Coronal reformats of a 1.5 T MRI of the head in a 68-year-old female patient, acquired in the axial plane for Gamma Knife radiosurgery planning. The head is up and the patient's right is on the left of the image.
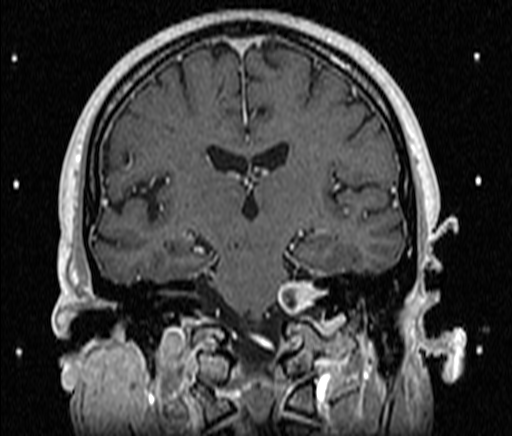
Coronal view 1/3 (anterior first), post-gadolinium T1-weighted.
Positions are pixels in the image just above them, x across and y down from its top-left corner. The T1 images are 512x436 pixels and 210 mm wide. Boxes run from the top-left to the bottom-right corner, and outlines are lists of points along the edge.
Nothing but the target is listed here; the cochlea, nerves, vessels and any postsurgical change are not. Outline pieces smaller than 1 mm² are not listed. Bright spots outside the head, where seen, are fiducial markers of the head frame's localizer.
On the patient's left side there is a vestibular schwannoma (acoustic neuroma): box x1=277, y1=280, x2=327, y2=313. Transverse 21 mm, craniocaudal 14 mm in this plane. Enhancement is heterogeneous, with some poorly enhancing parts.
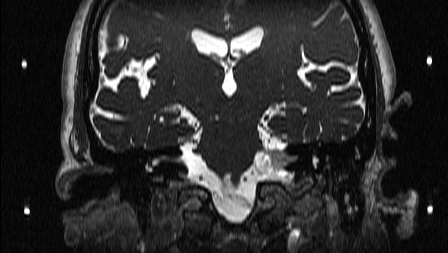
Thin-slice T2-weighted CISS, same coronal plane.
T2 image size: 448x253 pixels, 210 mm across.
The tumor on this image: box x1=253, y1=148, x2=297, y2=177. Transverse 21 mm, craniocaudal 14 mm in this plane.
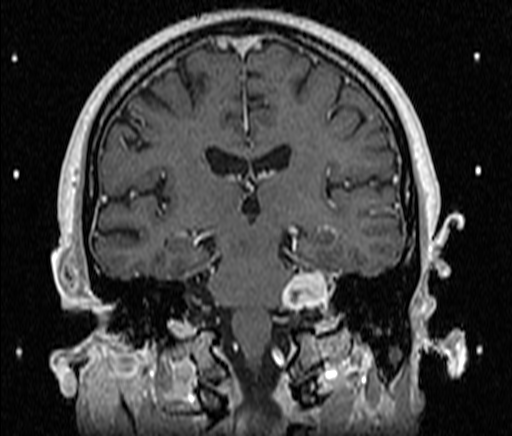
Coronal view 2/3 (anterior first), post-gadolinium T1-weighted.
The tumor on this image: box x1=282, y1=270, x2=328, y2=310. Transverse 19 mm, craniocaudal 16 mm in this plane. It is bright after contrast.
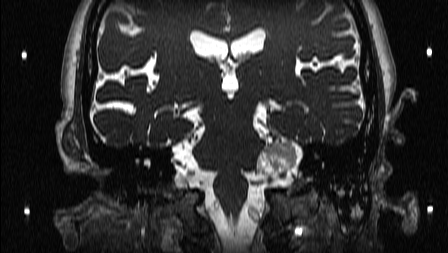
Thin-slice T2-weighted CISS, same coronal plane.
The tumor on this image: box x1=257, y1=139, x2=297, y2=174. Transverse 19 mm, craniocaudal 16 mm in this plane.
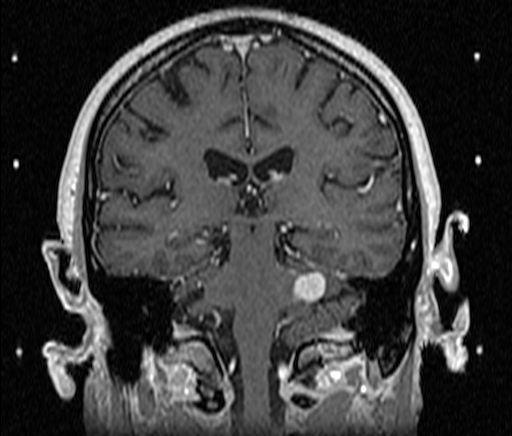
Coronal view 3/3 (anterior first), post-gadolinium T1-weighted.
The tumor on this image: box x1=293, y1=272, x2=326, y2=303. Transverse 14 mm, craniocaudal 13 mm in this plane. It enhances strongly and fairly evenly.
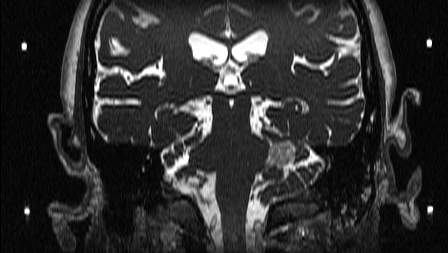
Thin-slice T2-weighted CISS, same coronal plane.
The tumor on this image: box x1=267, y1=141, x2=296, y2=167. Transverse 14 mm, craniocaudal 12 mm in this plane. Compared with the bright fluid it appears gray.
From the outlines on all axial T1 slices, the tumor spans 25 mm from side to side, 17 mm from front to back and 18 mm from bottom to top; its volume is 2.6 cm³.